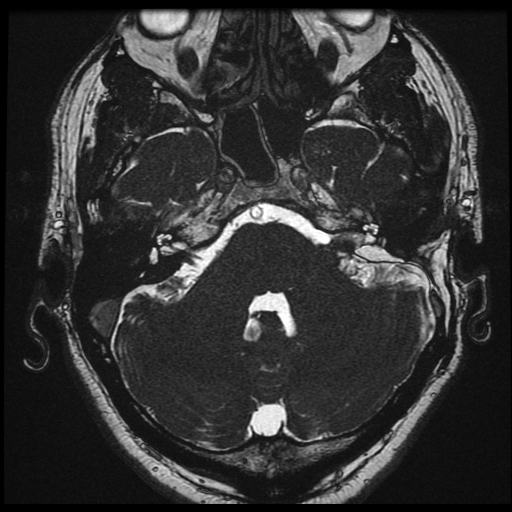
Routine MRI of the internal auditory meatuses and cerebellopontine angles, axial plane, 1.5 T, male patient. The patient's left is on the viewer's right.
High-resolution T2-weighted (FIESTA), slice 31 of 64 (counted upward, 0.5 mm apart).
FINDINGS:
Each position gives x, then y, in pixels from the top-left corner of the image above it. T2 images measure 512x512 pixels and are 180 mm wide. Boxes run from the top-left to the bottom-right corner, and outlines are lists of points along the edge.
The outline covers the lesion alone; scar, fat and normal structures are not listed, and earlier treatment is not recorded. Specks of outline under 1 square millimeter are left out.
There is a left-sided vestibular schwannoma (acoustic neuroma), box (x1=319 y1=233 x2=356 y2=263). On this slice it is 13 mm along its longest axis and 10 mm across. Compared with the bright fluid it appears gray.
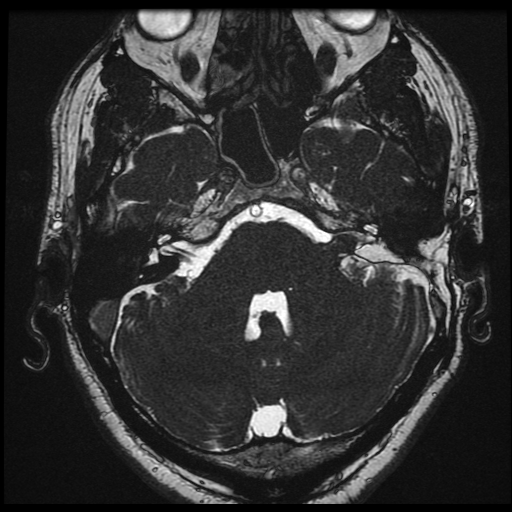
Slice 33 of 64.
Tumor: box (x1=321 y1=235 x2=358 y2=265). On this slice it is 14 mm along its longest axis and 10 mm across.
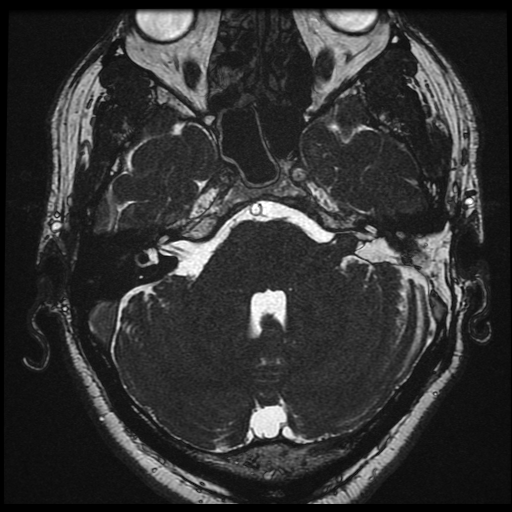
Slice 35 of 64.
Tumor: box (x1=317 y1=233 x2=358 y2=265). On this slice it is 16 mm along its longest axis and 11 mm across.
Impression:
These levels pass through the lower part of a left vestibular schwannoma (acoustic neuroma) that spans 13 mm from bottom to top.